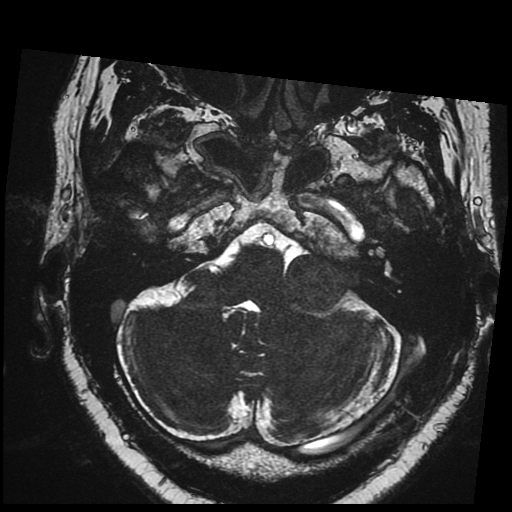
Routine MRI of the internal auditory meatuses and cerebellopontine angles, axial plane, 1.5 T, man. The patient's left is on the viewer's right.
High-resolution T2-weighted (FIESTA), slice 26 of 64 (counted upward, 0.5 mm apart).
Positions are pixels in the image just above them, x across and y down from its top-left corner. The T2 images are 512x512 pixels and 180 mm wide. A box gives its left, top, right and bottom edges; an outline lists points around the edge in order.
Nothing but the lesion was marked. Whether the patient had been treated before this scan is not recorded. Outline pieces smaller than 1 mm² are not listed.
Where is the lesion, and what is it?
On the patient's left side there is an acoustic neuroma (vestibular schwannoma): box (x1=284 y1=254 x2=361 y2=314). Longest in-plane diameter 28 mm, perpendicular width 22 mm. It is darker than the cerebrospinal fluid.
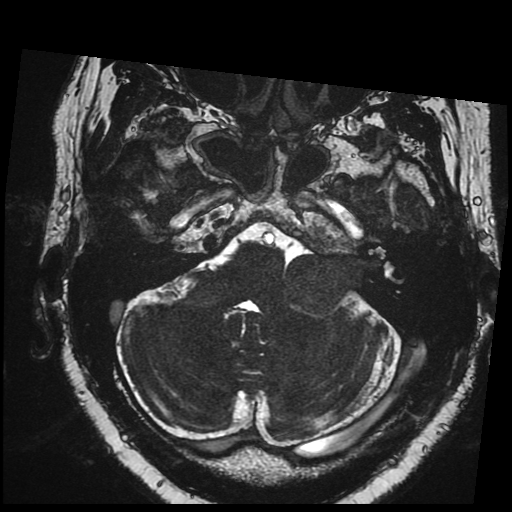
Slice 28 of 64, 1 mm higher.
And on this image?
The tumor on this image: box (x1=282 y1=254 x2=380 y2=316). Longest in-plane diameter 36 mm, perpendicular width 22 mm. It is darker than the cerebrospinal fluid.
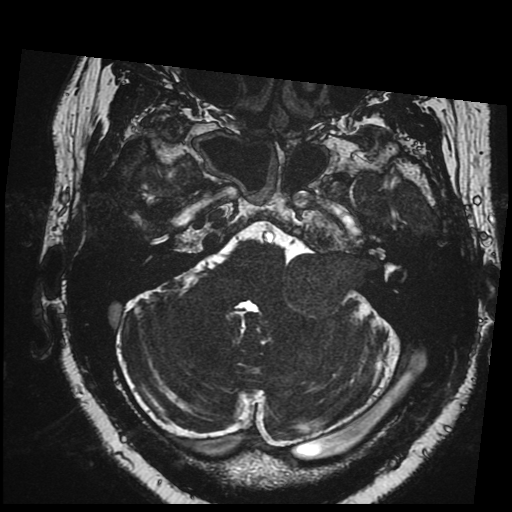
Slice 30 of 64, 1 mm higher.
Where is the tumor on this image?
The tumor on this image: box (x1=284 y1=252 x2=376 y2=318). Longest in-plane diameter 34 mm, perpendicular width 24 mm.
These levels pass through the lower part of a left acoustic neuroma (vestibular schwannoma) that spans 26 mm from bottom to top.